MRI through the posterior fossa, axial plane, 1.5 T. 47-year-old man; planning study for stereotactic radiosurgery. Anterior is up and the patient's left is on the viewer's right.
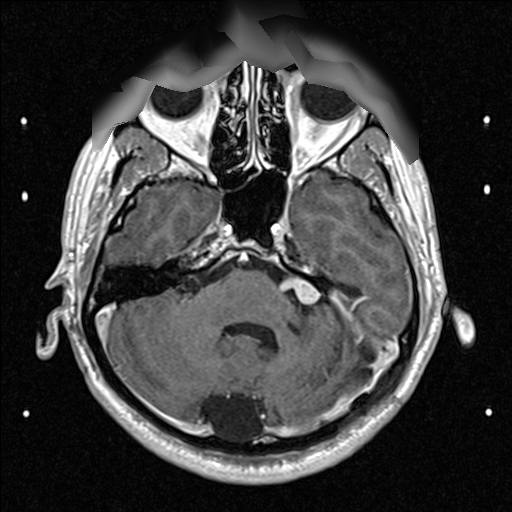
Contrast-enhanced T1-weighted, slice 40 of 120 (counted upward, 1.5 mm apart).
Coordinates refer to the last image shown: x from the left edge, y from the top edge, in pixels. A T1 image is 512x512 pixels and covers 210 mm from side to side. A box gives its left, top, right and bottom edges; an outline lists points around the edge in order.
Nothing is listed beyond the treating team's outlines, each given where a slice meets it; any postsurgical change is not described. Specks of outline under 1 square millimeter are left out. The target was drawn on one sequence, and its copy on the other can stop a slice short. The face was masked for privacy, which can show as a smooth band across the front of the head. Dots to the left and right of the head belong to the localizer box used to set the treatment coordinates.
On the patient's left side there is a vestibular schwannoma: outline [320,297], [316,302], [304,304], [300,302], [294,289], [289,289], [283,292], [279,289], [279,286], [285,281], [301,278], [306,281], [321,293]. Longest in-plane diameter 18 mm, perpendicular width 10 mm. It enhances strongly and fairly evenly.
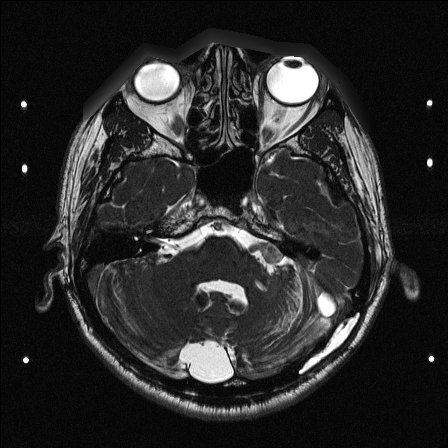
The matching thin-slice T2-weighted CISS slice (31 of 80).
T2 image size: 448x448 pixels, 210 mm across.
The tumor on this image: outline [284,258], [280,262], [274,264], [270,264], [265,262], [260,252], [257,252], [254,254], [251,253], [248,251], [249,248], [254,244], [263,242], [270,242], [275,243], [279,247], [284,255]. Longest in-plane diameter 17 mm, perpendicular width 10 mm. It is darker than the cerebrospinal fluid.
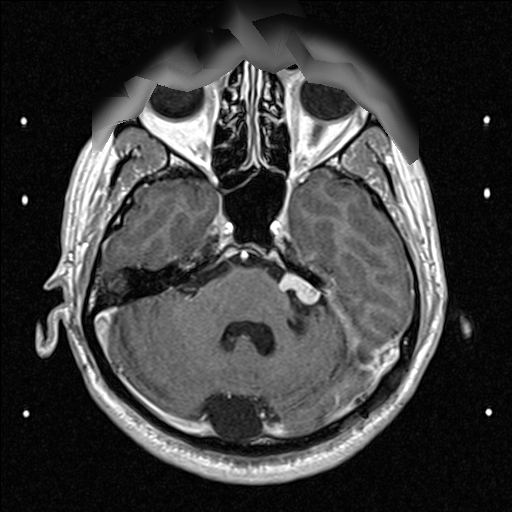
Slice 41 of 120, contrast-enhanced T1-weighted.
The tumor on this image: outline [278,285], [286,273], [292,274], [300,277], [320,291], [320,297], [317,302], [311,305], [306,304], [300,301], [296,295], [295,291], [289,289], [284,292], [282,292], [278,288]. Longest in-plane diameter 18 mm, perpendicular width 10 mm. It enhances and is brighter than brain.
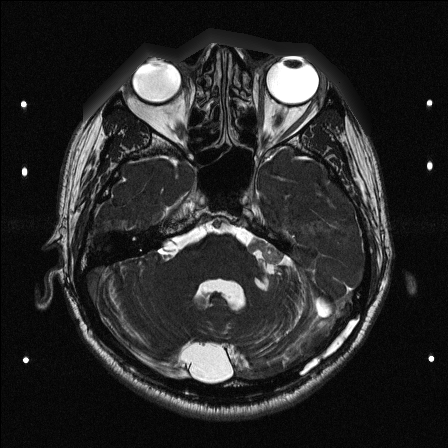
The matching thin-slice T2-weighted CISS slice (32 of 80).
The tumor on this image: outline [284,255], [282,260], [279,263], [269,264], [265,260], [260,252], [257,251], [253,253], [250,253], [247,249], [247,247], [253,240], [262,239], [274,245]. Longest in-plane diameter 18 mm, perpendicular width 10 mm.
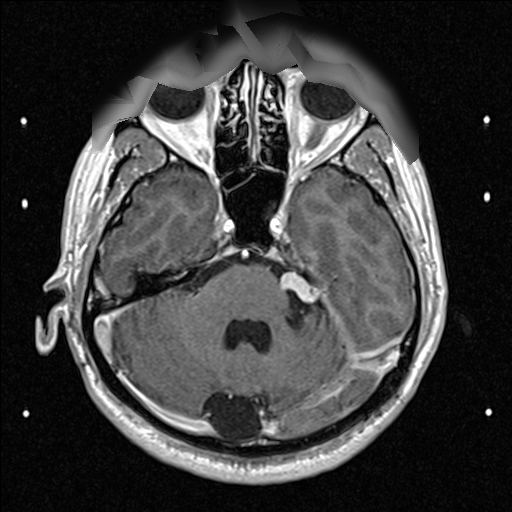
Slice 42 of 120, contrast-enhanced T1-weighted.
The tumor on this image: outline [318,297], [313,303], [306,302], [303,301], [293,290], [290,289], [281,289], [281,279], [283,274], [289,272], [296,273], [309,285], [317,288], [319,292]. Longest in-plane diameter 17 mm, perpendicular width 8.9 mm.
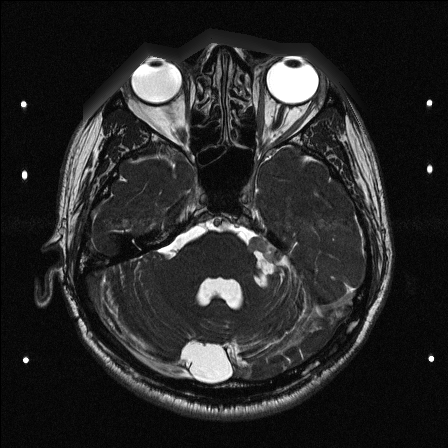
The matching thin-slice T2-weighted CISS slice (33 of 80).
The tumor on this image: outline [282,258], [276,264], [269,263], [260,252], [257,251], [251,252], [249,251], [249,244], [251,239], [254,237], [261,237], [275,248], [281,251], [283,253]. Longest in-plane diameter 17 mm, perpendicular width 9.4 mm.
These levels pass through the upper part of the tumor, which is 16 mm tall in all.